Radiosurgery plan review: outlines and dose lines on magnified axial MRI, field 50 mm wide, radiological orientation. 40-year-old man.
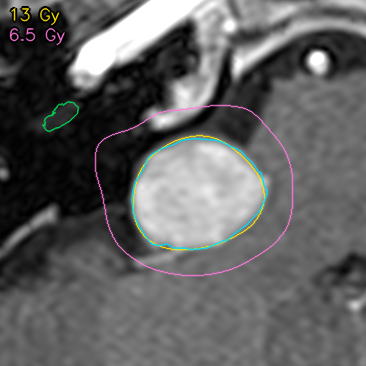
Lower level, contrast-enhanced T1-weighted.
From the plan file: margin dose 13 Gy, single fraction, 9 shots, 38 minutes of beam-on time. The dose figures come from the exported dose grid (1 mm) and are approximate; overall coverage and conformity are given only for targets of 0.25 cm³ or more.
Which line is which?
The cyan line is the outline of the target, a right vestibular schwannoma (acoustic neuroma). The yellow line is the prescription isodose, 13 Gy, and the pink line is half of it, 6.5 Gy. Green: the right cochlea. Here practically all of the target lies within the prescription isodose. On this slice the 6.5 Gy line does not reach the cochlea.
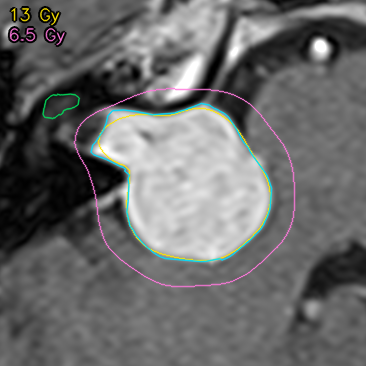
Contrast-enhanced T1-weighted, largest cross-section of the target.
The prescription line covers about 96% of the target on this slice. On this slice the 6.5 Gy line does not reach the cochlea.
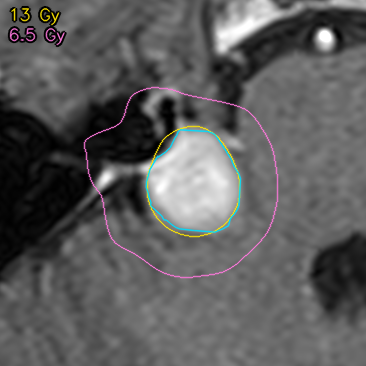
Upper level, contrast-enhanced T1-weighted.
Here practically all of the target lies within the prescription isodose.
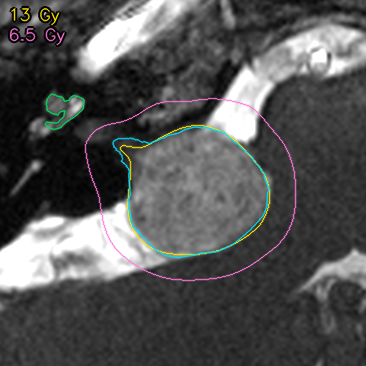
Cochlear level, heavily T2-weighted 3D CISS.
The prescription line covers about 97% of the target on this slice. On this slice the 6.5 Gy line does not reach the cochlea.
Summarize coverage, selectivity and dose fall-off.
Target 3.2 cm³; prescription isodose volume 3.2 cm³; coverage ~96%; selectivity ~0.96; Paddick conformity index ~0.92; gradient index ~2.5; maximum dose ~26 Gy (prescription at the 50% isodose).
Over all its slices, the cochlea receives a mean dose of about 2.9 Gy and a maximum of about 4.3 Gy.